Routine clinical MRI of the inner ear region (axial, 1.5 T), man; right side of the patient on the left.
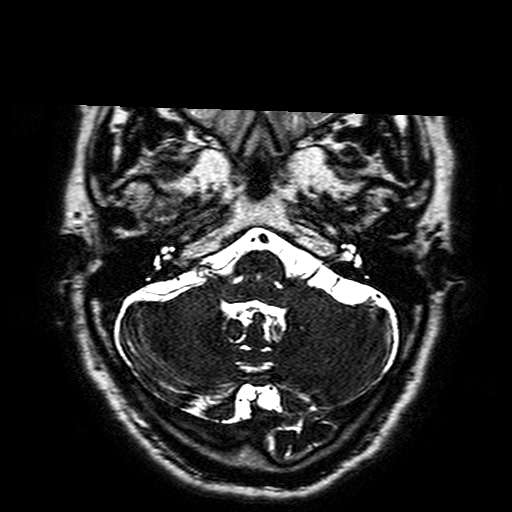
Slice 32 of 60, T2-weighted 3D DRIVE (0.6 mm spacing, numbered from below).
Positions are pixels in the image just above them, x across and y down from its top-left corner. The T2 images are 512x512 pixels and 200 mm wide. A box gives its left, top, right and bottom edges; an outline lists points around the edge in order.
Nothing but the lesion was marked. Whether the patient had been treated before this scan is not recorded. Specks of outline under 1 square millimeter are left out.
Vestibular schwannoma on the right, box {"x1": 191, "y1": 266, "x2": 206, "y2": 272}. It measures 5.9 x 2.7 mm on this slice (longest diameter and the width at right angles to it). This slice clips the lower edge of the tumor.
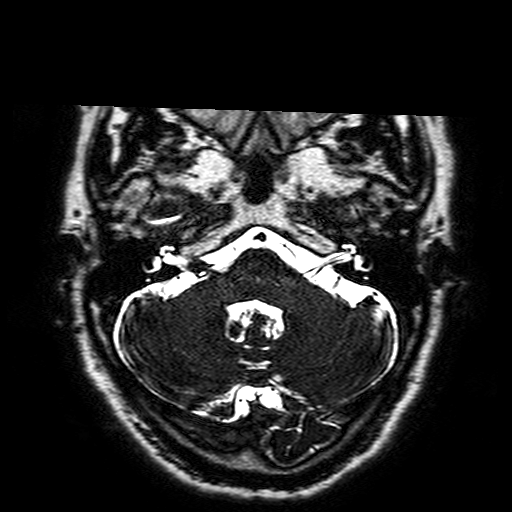
Slice 34 of 60, 1.2 mm higher.
Schwannoma, box {"x1": 187, "y1": 260, "x2": 210, "y2": 273}. It measures 9.2 x 5.5 mm on this slice (longest diameter and the width at right angles to it). It is darker than the cerebrospinal fluid.
These levels pass through the lower part of a right vestibular schwannoma that spans 7.8 mm from bottom to top.